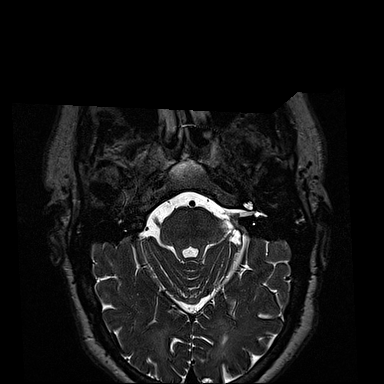
Axial 3 T MRI through the temporal bones and posterior fossa of a man; standard radiological display.
T2-weighted 3D SPACE image, slice 29/56 from the bottom; slice spacing 0.6 mm.
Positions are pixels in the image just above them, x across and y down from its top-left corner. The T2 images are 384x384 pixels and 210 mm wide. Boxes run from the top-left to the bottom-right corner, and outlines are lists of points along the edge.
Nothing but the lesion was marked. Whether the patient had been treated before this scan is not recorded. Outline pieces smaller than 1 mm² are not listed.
On the patient's left side there is an acoustic neuroma (vestibular schwannoma): outline (x=234, y=213), (x=231, y=217), (x=231, y=222), (x=237, y=229), (x=240, y=229), (x=244, y=234), (x=247, y=234), (x=245, y=227), (x=243, y=225), (x=239, y=225), (x=238, y=224), (x=239, y=214). Longest in-plane diameter 13 mm, perpendicular width 5.9 mm. Its signal is lower than that of CSF on this sequence.
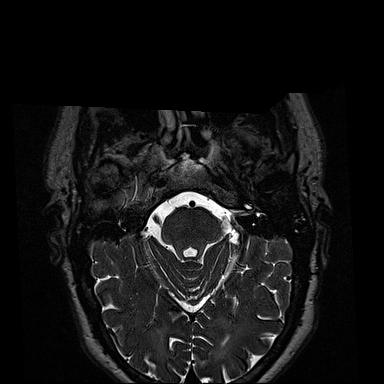
Slice 31 of 56.
Tumor: outline (x=232, y=214), (x=231, y=215), (x=232, y=228), (x=235, y=231), (x=237, y=231), (x=238, y=233), (x=244, y=233), (x=244, y=228), (x=237, y=224), (x=236, y=217), (x=235, y=217), (x=235, y=215). Longest in-plane diameter 12 mm, perpendicular width 5.5 mm. Compared with the bright fluid it appears gray.
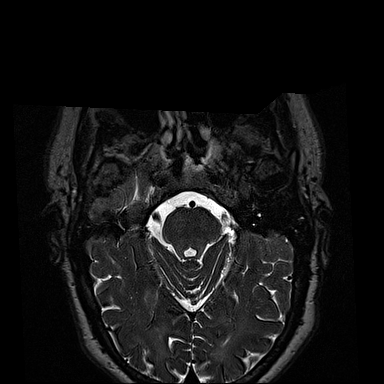
Slice 33 of 56.
Tumor: box x1=230, y1=225, x2=240, y2=231. Longest in-plane diameter 5.8 mm, perpendicular width 3.1 mm. This is the highest slice with a tumor outline.
The tumor is at its widest on slice 29: 13 x 5.9 mm. Over all slices it is 14 mm tall, with a volume of 0.49 cm³.